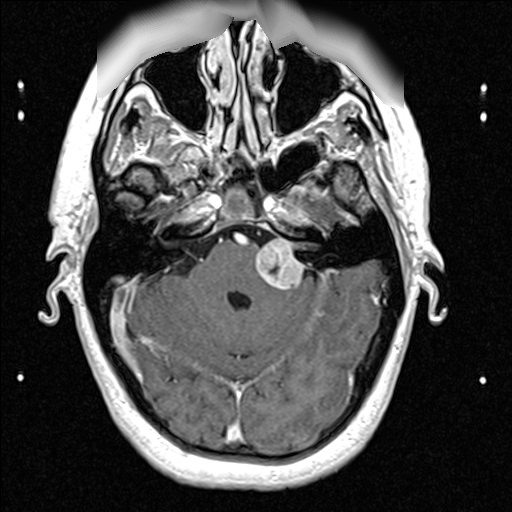
MRI through the posterior fossa, axial plane, 1.5 T. 69-year-old female patient; planning study for stereotactic radiosurgery. Anterior is up and the patient's left is on the viewer's right.
Contrast-enhanced T1-weighted 3D gradient-echo image, slice 37/120 from the bottom; slice spacing 1.5 mm.
Findings:
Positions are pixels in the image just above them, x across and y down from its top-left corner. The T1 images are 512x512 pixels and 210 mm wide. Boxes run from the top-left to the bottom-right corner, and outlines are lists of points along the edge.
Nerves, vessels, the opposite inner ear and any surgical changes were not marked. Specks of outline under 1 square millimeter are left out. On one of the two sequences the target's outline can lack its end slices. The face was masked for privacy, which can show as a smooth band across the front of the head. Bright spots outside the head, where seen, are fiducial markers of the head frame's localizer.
There is a left-sided vestibular schwannoma, outline (300, 285), (280, 290), (267, 283), (256, 268), (256, 256), (258, 250), (276, 239), (289, 243), (294, 256), (303, 271). It measures 22 x 18 mm on this slice (longest diameter and the width at right angles to it). It is bright after contrast.
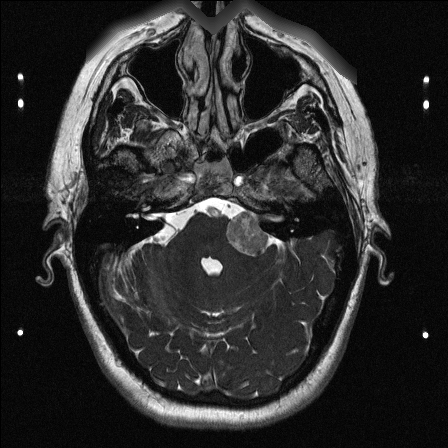
The matching thin-slice T2-weighted CISS slice (29 of 80).
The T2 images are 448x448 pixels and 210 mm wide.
Schwannoma, outline (265, 252), (247, 256), (236, 250), (226, 237), (226, 226), (229, 221), (244, 211), (256, 215), (262, 229), (268, 239). It measures 22 x 19 mm on this slice (longest diameter and the width at right angles to it). It is darker than the cerebrospinal fluid.
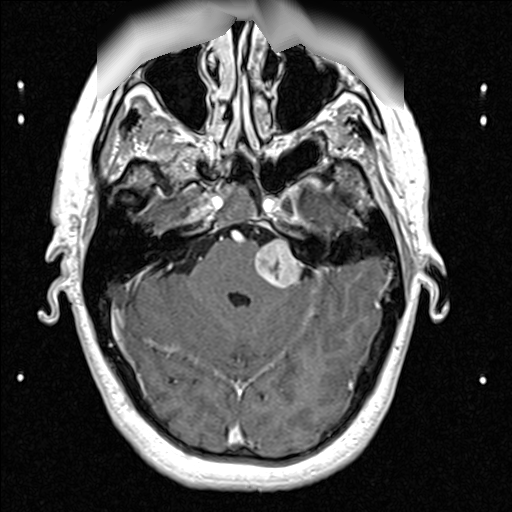
Slice 38 of 120, contrast-enhanced T1-weighted 3D gradient-echo.
Schwannoma, outline (299, 279), (294, 285), (284, 289), (271, 285), (256, 273), (254, 266), (256, 253), (275, 239), (286, 241), (300, 269). It measures 21 x 18 mm on this slice (longest diameter and the width at right angles to it). It is bright after contrast.
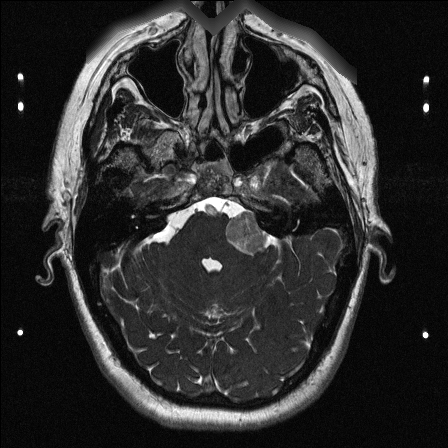
The matching thin-slice T2-weighted CISS slice (30 of 80).
Schwannoma, outline (264, 246), (259, 252), (251, 255), (240, 252), (227, 241), (225, 235), (227, 224), (243, 212), (253, 214), (265, 238). It measures 21 x 18 mm on this slice (longest diameter and the width at right angles to it). Its signal is lower than that of CSF on this sequence.
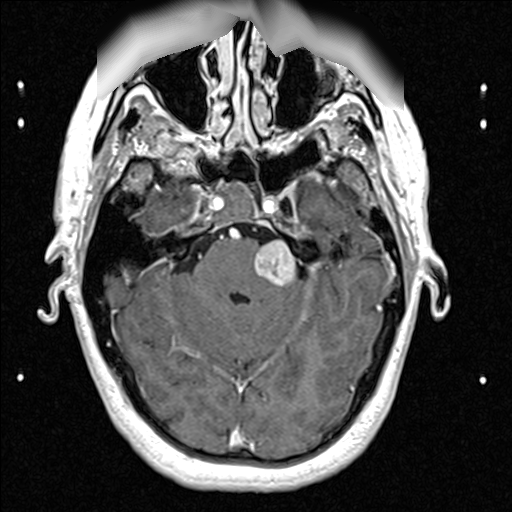
Slice 39 of 120, contrast-enhanced T1-weighted 3D gradient-echo.
Schwannoma, outline (295, 279), (286, 286), (282, 287), (275, 285), (258, 276), (254, 266), (255, 257), (260, 248), (274, 240), (284, 242), (295, 259). It measures 20 x 17 mm on this slice (longest diameter and the width at right angles to it).
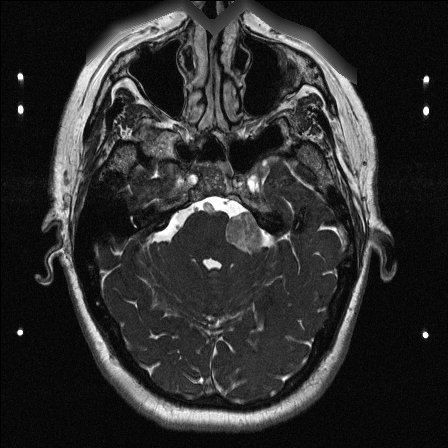
The matching thin-slice T2-weighted CISS slice (31 of 80).
Schwannoma, outline (261, 246), (253, 253), (249, 253), (243, 252), (229, 244), (225, 235), (226, 227), (230, 220), (243, 213), (251, 214), (261, 229). It measures 20 x 17 mm on this slice (longest diameter and the width at right angles to it). Compared with the bright fluid it appears gray.
Summary:
These levels pass through the middle part of the tumor, which is 21 mm tall in all.